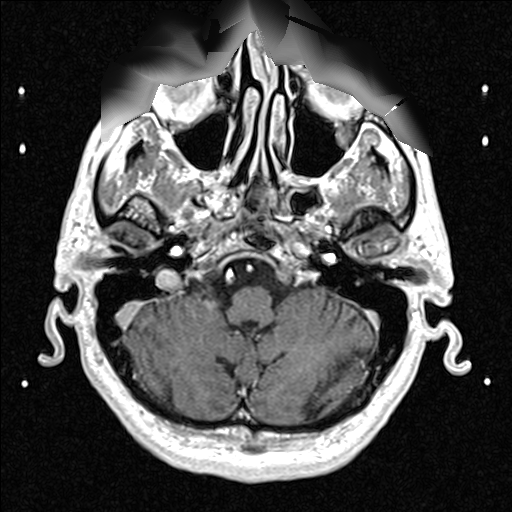
MRI through the posterior fossa, axial plane, 1.5 T. 70-year-old male patient; planning study for stereotactic radiosurgery. Anterior is up and the patient's left is on the viewer's right.
Slice 27 of 120, post-gadolinium T1-weighted (1.5 mm spacing, numbered from below).
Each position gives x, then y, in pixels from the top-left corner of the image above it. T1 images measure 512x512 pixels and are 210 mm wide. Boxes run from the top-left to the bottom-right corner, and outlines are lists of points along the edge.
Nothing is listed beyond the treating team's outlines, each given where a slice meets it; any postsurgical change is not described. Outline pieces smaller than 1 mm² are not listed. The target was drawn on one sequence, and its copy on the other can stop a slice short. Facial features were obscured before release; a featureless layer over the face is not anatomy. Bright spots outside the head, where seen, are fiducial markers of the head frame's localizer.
Right vestibular schwannoma (acoustic neuroma): outline (215,307), (210,309), (202,305), (193,295), (193,291), (198,291), (202,293), (215,306). On this slice it is 11 mm along its longest axis and 3.9 mm across. This slice clips the lower edge of the tumor.
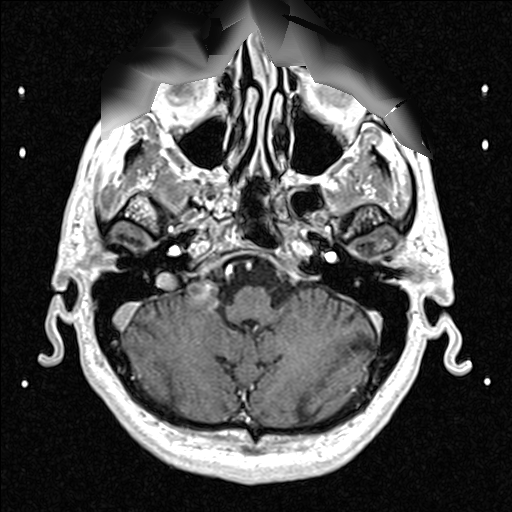
Post-gadolinium T1-weighted, one slice higher (28/120).
Tumor: outline (217,306), (214,307), (209,306), (195,307), (188,303), (185,298), (186,288), (194,281), (207,278), (219,288). On this slice it is 15 mm along its longest axis and 13 mm across. The enhancement is patchy, and part of the lesion stays darker.
These levels pass through the lower part of a right vestibular schwannoma (acoustic neuroma) that spans 28 mm from bottom to top.